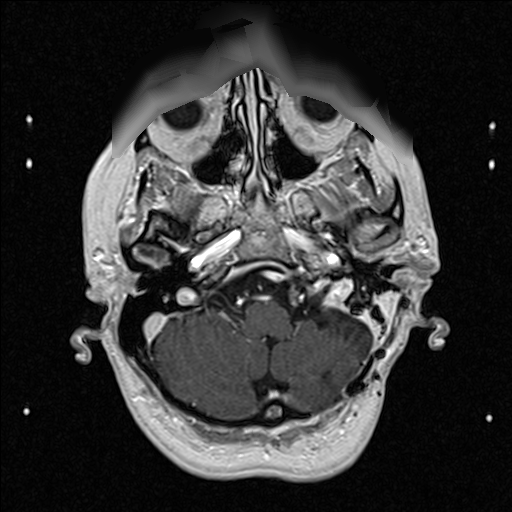
54-year-old female patient. Axial 1.5 T MRI through the skull base and posterior fossa, done to plan Gamma Knife treatment; right side of the patient on the left.
Contrast-enhanced T1-weighted, slice 29 of 120 (counted upward, 1.5 mm apart).
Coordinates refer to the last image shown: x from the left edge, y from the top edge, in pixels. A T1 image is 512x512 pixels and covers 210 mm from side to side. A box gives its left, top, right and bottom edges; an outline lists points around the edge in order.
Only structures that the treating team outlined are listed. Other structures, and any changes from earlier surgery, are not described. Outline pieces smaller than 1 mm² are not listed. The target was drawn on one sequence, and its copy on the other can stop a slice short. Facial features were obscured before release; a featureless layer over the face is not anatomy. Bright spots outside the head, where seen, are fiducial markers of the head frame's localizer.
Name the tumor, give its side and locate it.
Vestibular schwannoma (acoustic neuroma) on the left, box x1=290, y1=285, x2=299, y2=301. On this slice it is 6.4 mm along its longest axis and 3.8 mm across. It enhances and is brighter than brain. This slice clips the lower edge of the tumor.
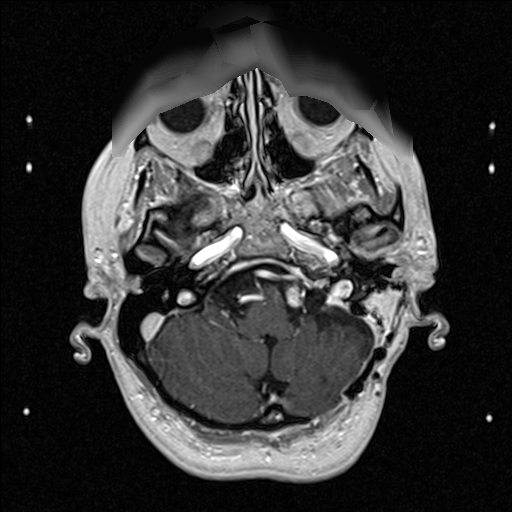
Contrast-enhanced T1-weighted, one slice higher (30/120).
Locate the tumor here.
The tumor on this image: box x1=286, y1=287, x2=301, y2=308. On this slice it is 8.9 mm along its longest axis and 6.1 mm across. The lesion enhances fairly homogeneously.
These levels pass through the lower part of a left vestibular schwannoma (acoustic neuroma) that spans 20 mm from bottom to top.